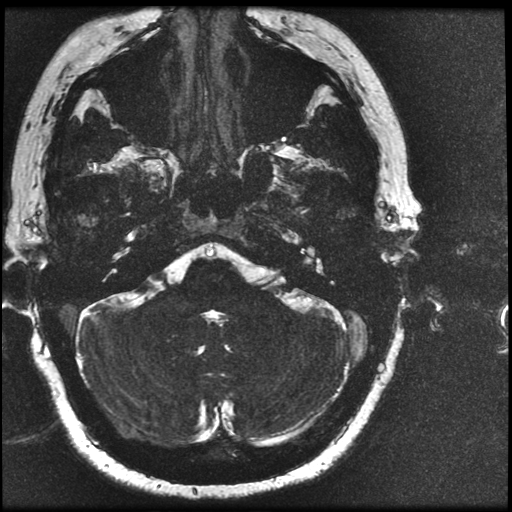
Routine MRI of the internal auditory meatuses and cerebellopontine angles, axial plane, 1.5 T, female patient. The patient's left is on the viewer's right.
Heavily T2-weighted 3D FIESTA image, slice 25/56 from the bottom; slice spacing 0.5 mm.
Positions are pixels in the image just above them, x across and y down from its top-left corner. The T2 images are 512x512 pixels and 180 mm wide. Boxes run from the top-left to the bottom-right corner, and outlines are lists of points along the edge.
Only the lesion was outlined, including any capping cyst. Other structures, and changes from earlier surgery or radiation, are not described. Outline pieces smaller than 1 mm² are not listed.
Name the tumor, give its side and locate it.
There is a right-sided vestibular schwannoma, box {"x1": 153, "y1": 272, "x2": 167, "y2": 279}. On this slice it is 5.3 mm along its longest axis and 3.3 mm across.
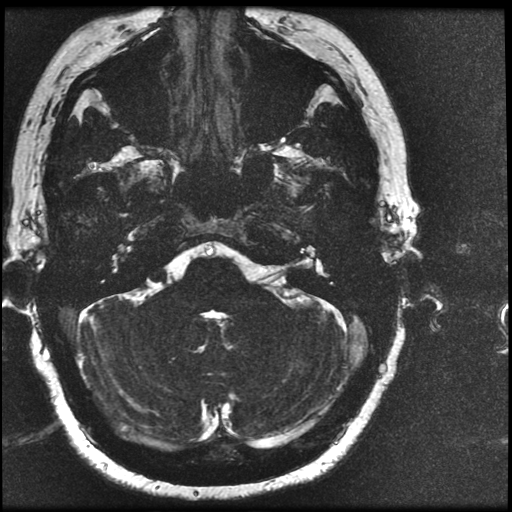
Slice 27 of 56.
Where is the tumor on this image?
The tumor on this image: box {"x1": 149, "y1": 269, "x2": 166, "y2": 282}. On this slice it is 6.3 mm along its longest axis and 4.4 mm across.
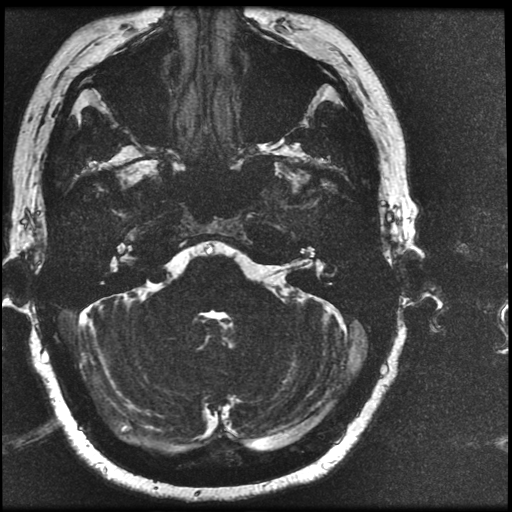
Slice 29 of 56.
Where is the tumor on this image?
The tumor on this image: box {"x1": 134, "y1": 259, "x2": 166, "y2": 283}. On this slice it is 13 mm along its longest axis and 6.6 mm across. Its signal is lower than that of CSF on this sequence.
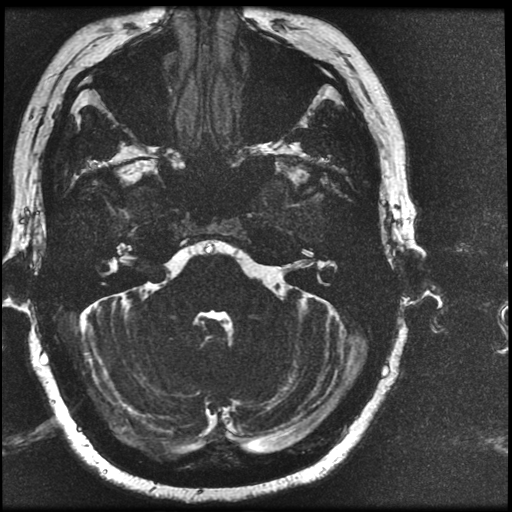
Slice 31 of 56.
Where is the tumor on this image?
The tumor on this image: box {"x1": 133, "y1": 258, "x2": 166, "y2": 283}. On this slice it is 13 mm along its longest axis and 7.2 mm across. Compared with the bright fluid it appears gray.
These levels pass through the lower part of a right vestibular schwannoma that spans 7.5 mm from bottom to top.